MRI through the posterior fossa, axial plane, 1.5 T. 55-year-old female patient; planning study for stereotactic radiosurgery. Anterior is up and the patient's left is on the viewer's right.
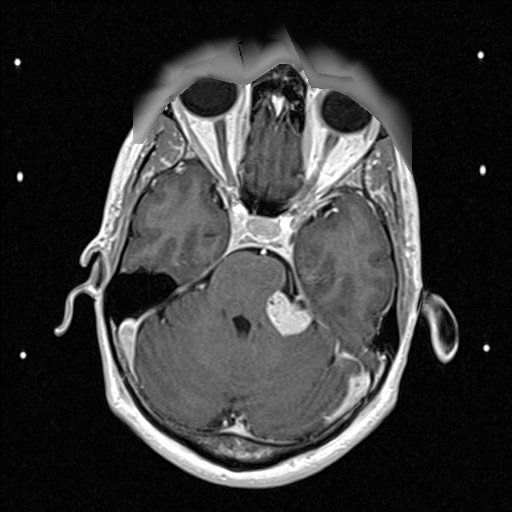
Contrast-enhanced T1-weighted 3D gradient-echo, slice 54 of 120 (counted upward, 1.5 mm apart).
FINDINGS:
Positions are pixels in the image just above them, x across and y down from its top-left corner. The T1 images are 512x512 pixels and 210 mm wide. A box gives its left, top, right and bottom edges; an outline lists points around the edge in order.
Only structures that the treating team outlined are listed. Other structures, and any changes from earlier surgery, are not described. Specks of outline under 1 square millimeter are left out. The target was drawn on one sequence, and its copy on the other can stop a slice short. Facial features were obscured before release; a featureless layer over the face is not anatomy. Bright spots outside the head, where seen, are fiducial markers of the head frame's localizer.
On the patient's left side there is a vestibular schwannoma: outline [278,291], [311,311], [312,319], [304,330], [298,333], [286,334], [279,332], [272,323], [267,312], [268,299]. It measures 20 x 14 mm on this slice (longest diameter and the width at right angles to it). The lesion enhances.
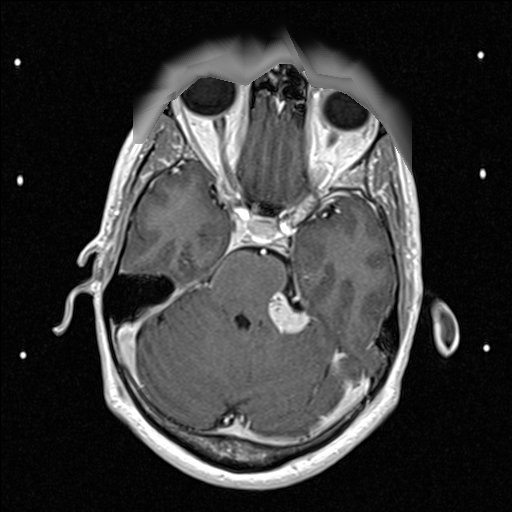
Slice 55 of 120, contrast-enhanced T1-weighted 3D gradient-echo.
The tumor on this image: outline [277,292], [284,296], [293,310], [298,312], [306,312], [309,317], [307,323], [300,331], [294,333], [287,332], [278,329], [272,319], [269,313], [270,303], [273,296]. It measures 18 x 14 mm on this slice (longest diameter and the width at right angles to it). It enhances strongly and fairly evenly.
Summary:
These levels pass through the upper part of a left vestibular schwannoma that spans 22 mm from bottom to top.